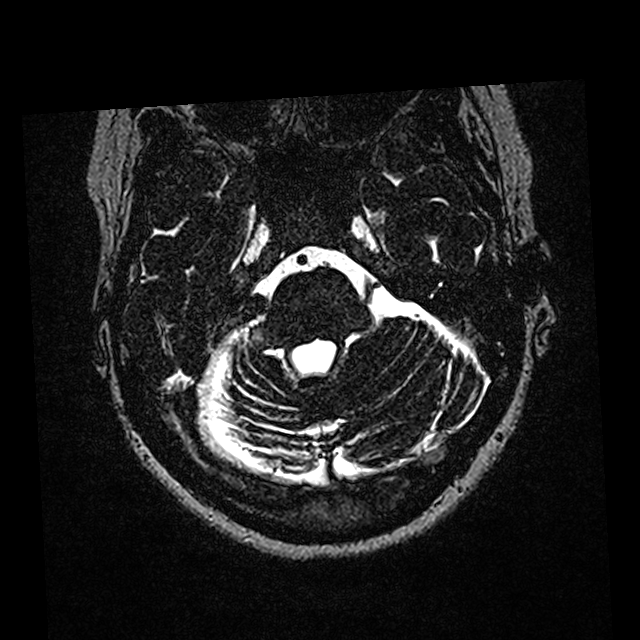
Routine MRI of the internal auditory meatuses and cerebellopontine angles, axial plane, 1.5 T, woman. The patient's left is on the viewer's right.
High-resolution T2-weighted (SPACE) image, slice 44/72 from the bottom; slice spacing 0.6 mm.
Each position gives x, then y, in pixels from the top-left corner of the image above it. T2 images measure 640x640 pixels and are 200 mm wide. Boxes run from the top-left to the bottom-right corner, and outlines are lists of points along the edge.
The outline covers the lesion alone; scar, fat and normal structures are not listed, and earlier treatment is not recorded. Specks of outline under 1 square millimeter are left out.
Right vestibular schwannoma: outline [267,299], [260,295], [251,296], [246,303], [244,311], [242,313], [234,314], [228,320], [228,325], [231,328], [235,328], [239,324], [246,323], [248,321], [252,321], [261,313], [266,312], [268,310]. It measures 15 x 6.7 mm on this slice (longest diameter and the width at right angles to it). Its signal is lower than that of CSF on this sequence.
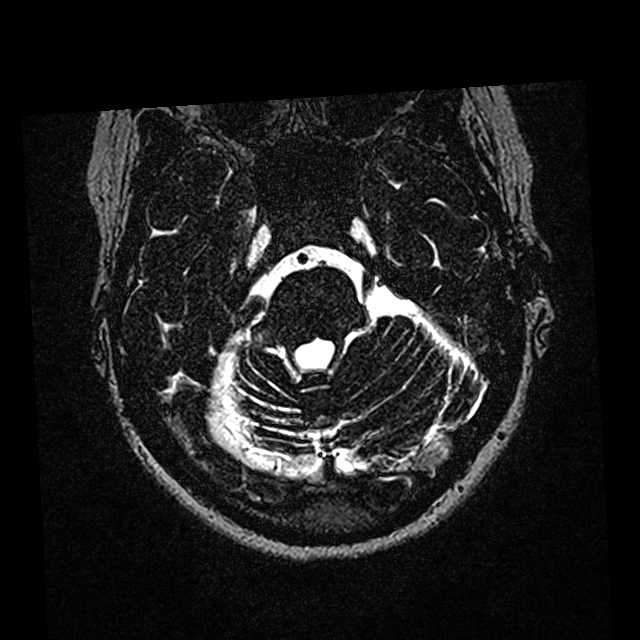
1.2 mm higher: slice 46/72.
Schwannoma, outline [260,297], [252,298], [250,303], [248,305], [242,307], [239,310], [239,312], [235,315], [235,320], [241,326], [249,326], [253,322], [254,314], [259,313], [264,310], [265,303]. It measures 11 x 6.8 mm on this slice (longest diameter and the width at right angles to it). Its signal is lower than that of CSF on this sequence.
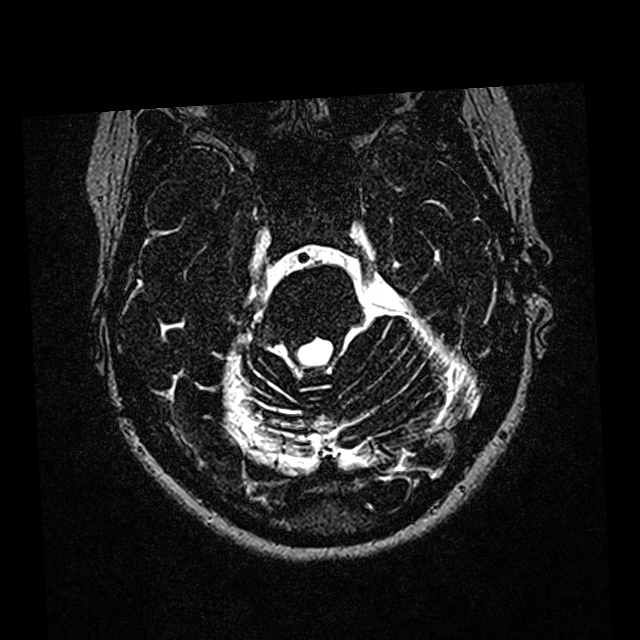
1.2 mm higher: slice 48/72.
Schwannoma, outline [259,297], [255,297], [242,310], [241,329], [244,332], [248,332], [252,328], [252,315], [253,315], [253,313], [256,311], [259,311], [263,307], [262,300]. It measures 12 x 5.6 mm on this slice (longest diameter and the width at right angles to it).
These levels pass through the upper part of a right vestibular schwannoma that spans 19 mm from bottom to top.